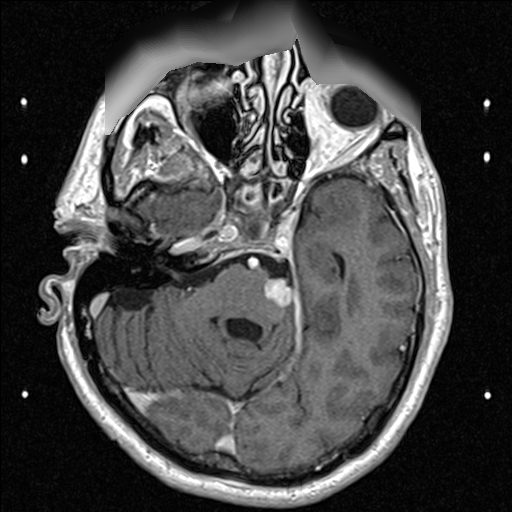
71-year-old male patient. Axial 1.5 T MRI through the skull base and posterior fossa, done to plan Gamma Knife treatment; right side of the patient on the left.
T1-weighted with contrast, slice 38 of 120 (counted upward, 1.5 mm apart).
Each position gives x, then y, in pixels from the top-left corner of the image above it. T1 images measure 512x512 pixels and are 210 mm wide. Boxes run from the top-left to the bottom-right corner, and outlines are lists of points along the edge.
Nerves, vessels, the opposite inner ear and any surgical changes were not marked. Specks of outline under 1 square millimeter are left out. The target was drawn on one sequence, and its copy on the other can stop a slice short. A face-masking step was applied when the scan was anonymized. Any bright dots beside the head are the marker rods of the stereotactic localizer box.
On the patient's left side there is a vestibular schwannoma: box (x1=264 y1=278 x2=293 y2=309). It measures 14 x 11 mm on this slice (longest diameter and the width at right angles to it). It enhances strongly and fairly evenly.
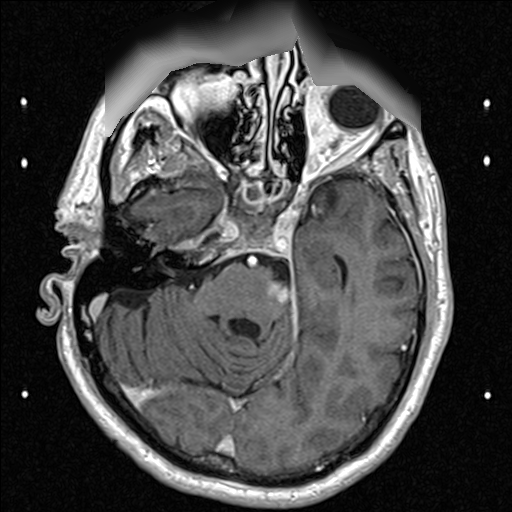
Slice 39 of 120, T1-weighted with contrast.
The tumor on this image: box (x1=270 y1=283 x2=289 y2=302). It measures 8.9 x 7.8 mm on this slice (longest diameter and the width at right angles to it). It enhances and is brighter than brain. The tumor's outline ends on this slice.
These levels pass through the upper part of a left vestibular schwannoma that spans 27 mm from bottom to top.